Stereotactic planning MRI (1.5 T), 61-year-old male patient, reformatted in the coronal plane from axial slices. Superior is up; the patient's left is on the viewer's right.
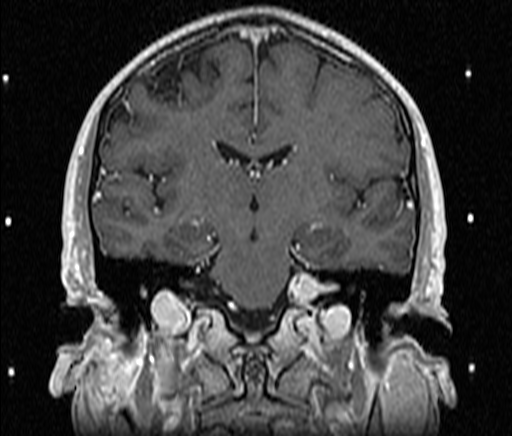
Coronal view 1/3 (anterior first), post-gadolinium T1-weighted.
Findings:
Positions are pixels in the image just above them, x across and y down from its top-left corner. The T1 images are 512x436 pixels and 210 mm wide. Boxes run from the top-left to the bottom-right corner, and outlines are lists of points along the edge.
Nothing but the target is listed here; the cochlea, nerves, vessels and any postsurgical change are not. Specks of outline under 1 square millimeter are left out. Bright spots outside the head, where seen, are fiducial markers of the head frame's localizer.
On the patient's left side there is a vestibular schwannoma: box {"left": 287, "top": 271, "right": 338, "bottom": 304}. It measures 21 mm from side to side and 14 mm from top to bottom in this plane. It enhances and is brighter than brain.
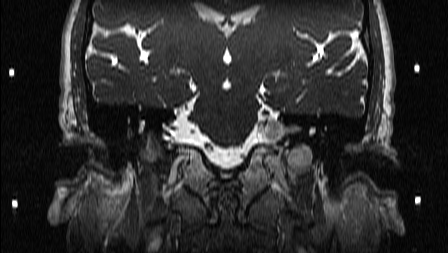
Thin-slice T2-weighted CISS, same coronal plane.
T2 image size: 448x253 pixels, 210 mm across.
The tumor on this image: box {"left": 256, "top": 115, "right": 301, "bottom": 144}. It measures 21 mm from side to side and 14 mm from top to bottom in this plane.
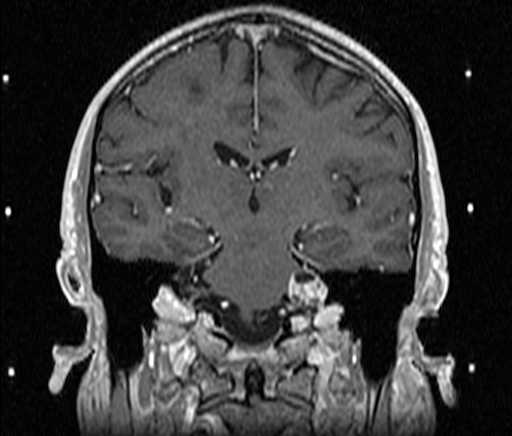
Coronal view 2/3 (anterior first), post-gadolinium T1-weighted.
The tumor on this image: box {"left": 287, "top": 269, "right": 328, "bottom": 306}. It measures 17 mm from side to side and 15 mm from top to bottom in this plane. Much of its interior does not enhance and looks cystic.
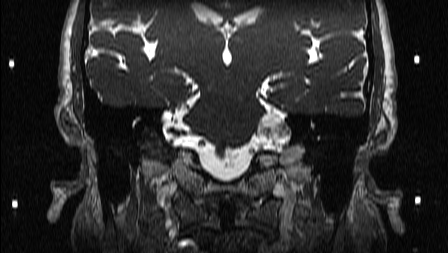
Thin-slice T2-weighted CISS, same coronal plane.
The tumor on this image: box {"left": 256, "top": 114, "right": 292, "bottom": 146}. It measures 17 mm from side to side and 15 mm from top to bottom in this plane.
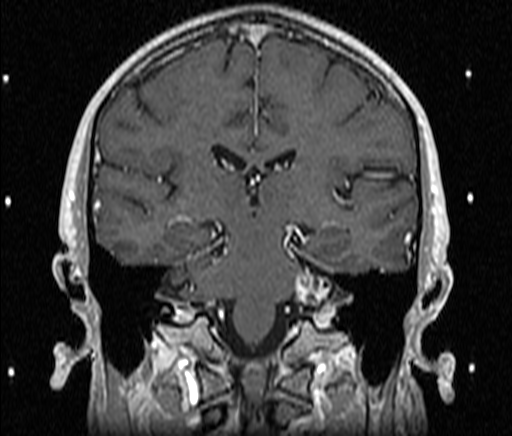
Coronal view 3/3 (anterior first), post-gadolinium T1-weighted.
The tumor on this image: box {"left": 294, "top": 270, "right": 331, "bottom": 306}. It measures 15 mm from side to side and 15 mm from top to bottom in this plane.
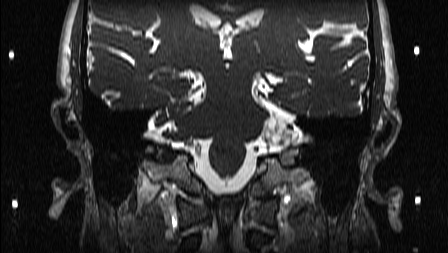
Thin-slice T2-weighted CISS, same coronal plane.
The tumor on this image: box {"left": 262, "top": 114, "right": 294, "bottom": 146}. It measures 15 mm from side to side and 15 mm from top to bottom in this plane.
Summary:
Overall extent on T1: 24 mm transverse, 17 mm anteroposterior, 15 mm craniocaudal. Volume 2.4 cm³.